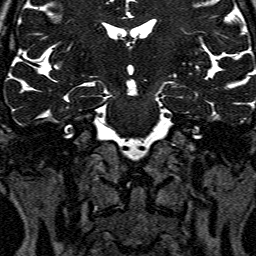
Routine clinical MRI of the inner ear region (coronal, 1 T), woman; right side of the patient on the left.
T2-weighted, slice 9 of 30 (counted from the front, 0.7 mm apart).
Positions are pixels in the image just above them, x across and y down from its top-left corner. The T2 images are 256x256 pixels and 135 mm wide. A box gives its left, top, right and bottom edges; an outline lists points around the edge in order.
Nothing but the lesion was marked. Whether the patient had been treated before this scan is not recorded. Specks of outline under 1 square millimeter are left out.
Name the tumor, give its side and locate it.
On the patient's left side there is a vestibular schwannoma: box x1=181, y1=127, x2=187, y2=128. On this slice it is 3.1 mm along its longest axis and 0.9 mm across. This is the most anterior slice with a tumor outline.
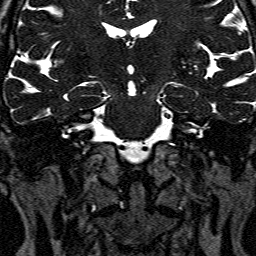
Slice 11 of 30, 1.4 mm further back.
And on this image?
The tumor on this image: box x1=174, y1=124, x2=192, y2=133. On this slice it is 9.6 mm along its longest axis and 5.1 mm across.
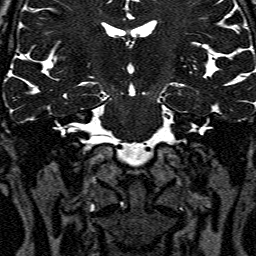
Slice 13 of 30, 1.4 mm further back.
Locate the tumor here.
The tumor on this image: box x1=170, y1=124, x2=191, y2=134. On this slice it is 11 mm along its longest axis and 6 mm across. Its signal is lower than that of CSF on this sequence.
These levels pass through the front part of the tumor, which measures 9.8 mm from front to back in all.